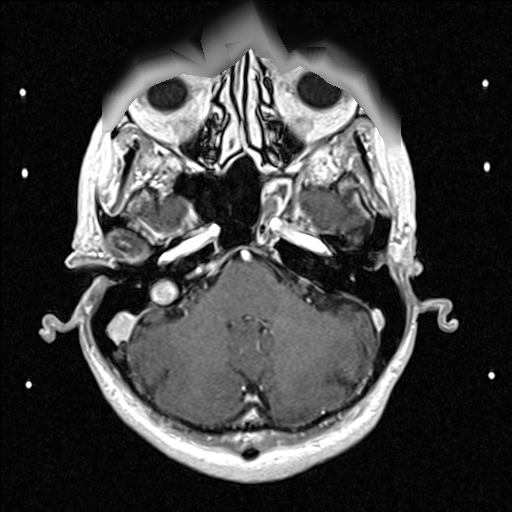
Stereotactic planning MRI (1.5 T), axial, 68-year-old female patient. Standard radiological display.
Slice 38 of 120, T1-weighted with contrast (1.5 mm spacing, numbered from below).
Findings:
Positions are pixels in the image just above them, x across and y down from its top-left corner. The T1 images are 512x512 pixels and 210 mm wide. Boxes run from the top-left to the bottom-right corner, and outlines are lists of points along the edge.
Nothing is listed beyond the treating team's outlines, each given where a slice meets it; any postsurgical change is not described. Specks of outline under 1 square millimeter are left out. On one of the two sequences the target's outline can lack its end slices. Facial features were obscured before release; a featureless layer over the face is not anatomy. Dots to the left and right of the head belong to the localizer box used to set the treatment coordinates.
Left acoustic neuroma (vestibular schwannoma): box left=299, top=279, right=308, bottom=286. On this slice it is 3.7 mm along its longest axis and 2 mm across. The tumor's outline begins on this slice and continues upward.
Left cochlea: 2 parts, box left=329, top=260, right=337, bottom=266; box left=325, top=259, right=329, bottom=266.
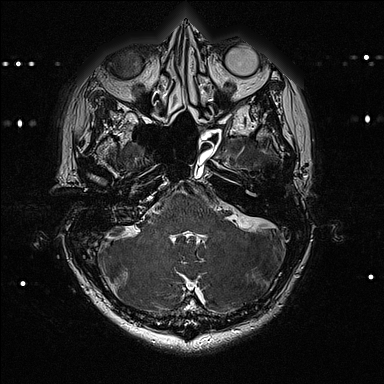
Nearly the same level, high-resolution T2-weighted, slice 19/40.
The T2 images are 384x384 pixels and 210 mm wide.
Left cochlea: box left=246, top=190, right=254, bottom=196.
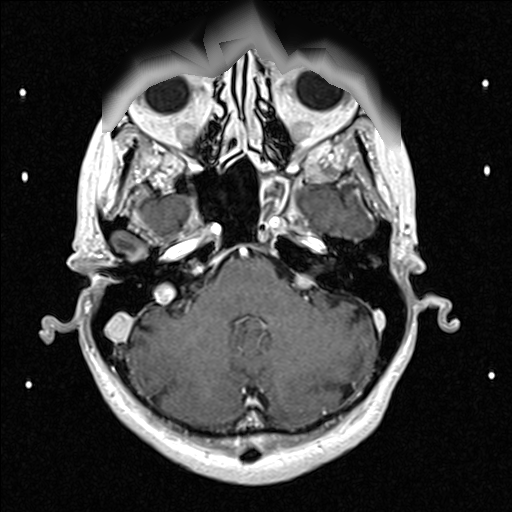
Next slice up, T1-weighted with contrast (39 of 120).
Schwannoma, box left=296, top=275, right=312, bottom=288. On this slice it is 6.8 mm along its longest axis and 5.3 mm across. The lesion enhances fairly homogeneously.
Left cochlea: 2 parts, box left=330, top=256, right=337, bottom=264; box left=324, top=258, right=328, bottom=263.
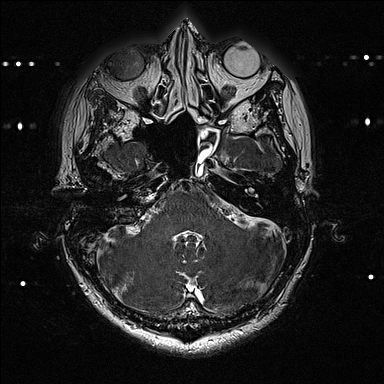
Nearly the same level, high-resolution T2-weighted, slice 20/40.
Schwannoma, box left=224, top=202, right=234, bottom=211. On this slice it is 6 mm along its longest axis and 4.5 mm across.
Left cochlea: 2 parts, box left=249, top=187, right=255, bottom=193; box left=245, top=189, right=248, bottom=193.
IMPRESSION:
These levels pass through the lower part of the tumor, which is 12 mm tall in all.
The shortest distance from the tumor to the cochlea, over all slices, is 2.8 mm.